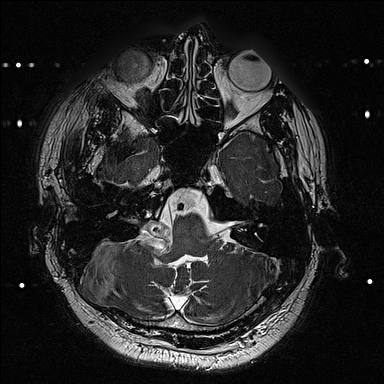
Stereotactic planning MRI (1.5 T), axial, 33-year-old man. Standard radiological display.
T2-weighted 3D turbo spin-echo, slice 24 of 40 (counted upward, 1.5 mm apart).
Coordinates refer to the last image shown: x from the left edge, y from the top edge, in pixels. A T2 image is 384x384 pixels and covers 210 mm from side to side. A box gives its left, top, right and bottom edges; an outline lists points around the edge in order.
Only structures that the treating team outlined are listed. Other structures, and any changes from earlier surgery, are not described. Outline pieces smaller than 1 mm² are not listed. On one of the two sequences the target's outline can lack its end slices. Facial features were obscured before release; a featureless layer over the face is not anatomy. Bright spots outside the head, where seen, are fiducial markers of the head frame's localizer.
Right vestibular schwannoma: box left=137, top=220, right=172, bottom=253. It measures 20 x 18 mm on this slice (longest diameter and the width at right angles to it).
Cochlea on the right, box left=108, top=211, right=118, bottom=217.
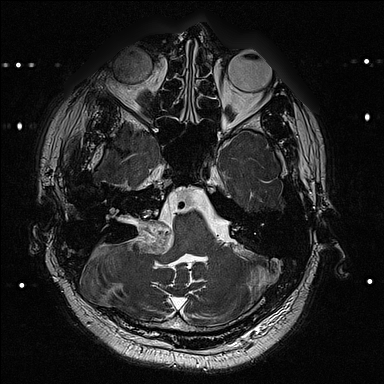
Next slice up, T2-weighted 3D turbo spin-echo (25 of 40).
Tumor: box left=130, top=217, right=175, bottom=255. It measures 28 x 20 mm on this slice (longest diameter and the width at right angles to it).
Cochlea on the right, 3 parts, box left=109, top=208, right=115, bottom=213; box left=115, top=209, right=119, bottom=215; box left=110, top=215, right=115, bottom=217.
These levels pass through the lower part of a right vestibular schwannoma that spans 22 mm from bottom to top.
The shortest distance from the tumor to the cochlea, over all slices, is 7 mm.